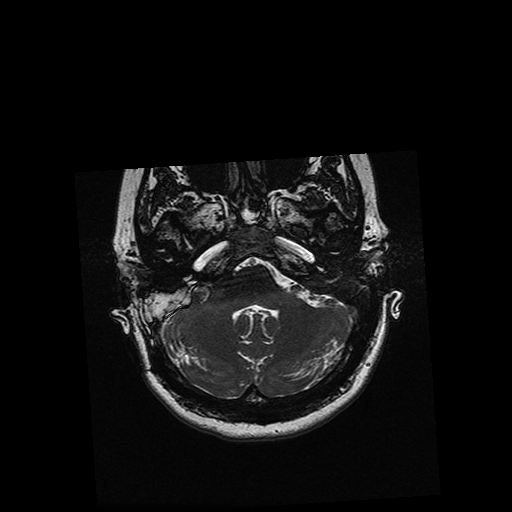
Routine MRI of the internal auditory meatuses and cerebellopontine angles, axial plane, 1.5 T, female patient. The patient's left is on the viewer's right.
Slice 64 of 164, high-resolution T2-weighted (FIESTA) (0.4 mm spacing, numbered from below).
FINDINGS:
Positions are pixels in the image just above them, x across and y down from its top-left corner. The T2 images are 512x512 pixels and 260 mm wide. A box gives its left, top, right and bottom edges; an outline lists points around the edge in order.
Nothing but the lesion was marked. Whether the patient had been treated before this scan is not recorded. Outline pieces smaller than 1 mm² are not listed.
There is a right-sided vestibular schwannoma, box {"x1": 211, "y1": 276, "x2": 234, "y2": 292}. Longest in-plane diameter 13 mm, perpendicular width 6.9 mm. It is darker than the cerebrospinal fluid.
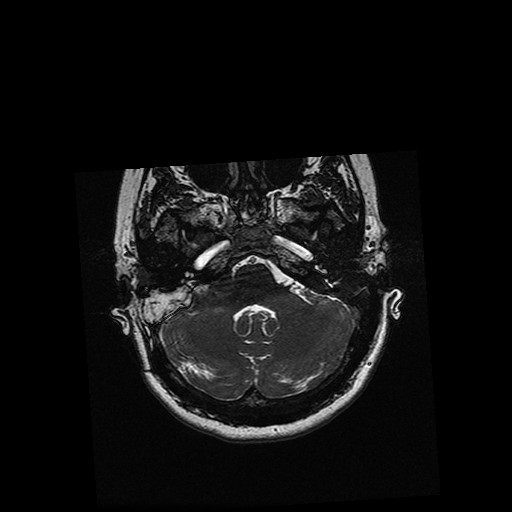
Slice 67 of 164, 1.2 mm higher.
Schwannoma, box {"x1": 210, "y1": 274, "x2": 235, "y2": 292}. Longest in-plane diameter 14 mm, perpendicular width 8.9 mm.
IMPRESSION:
These levels pass through the lower part of a right vestibular schwannoma that spans 15 mm from bottom to top.